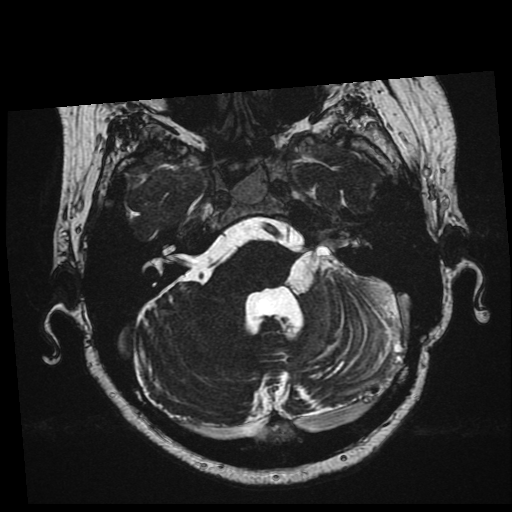
Axial 1.5 T MRI through the temporal bones and posterior fossa of a woman; standard radiological display.
High-resolution T2-weighted (FIESTA), slice 40 of 72 (counted upward, 0.5 mm apart).
FINDINGS:
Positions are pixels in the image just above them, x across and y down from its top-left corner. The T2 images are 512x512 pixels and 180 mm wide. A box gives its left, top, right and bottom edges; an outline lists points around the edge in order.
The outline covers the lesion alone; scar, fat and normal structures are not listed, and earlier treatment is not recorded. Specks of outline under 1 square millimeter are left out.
Vestibular schwannoma on the left, outline (341, 239), (324, 239), (315, 250), (303, 254), (294, 262), (290, 270), (288, 280), (289, 285), (291, 286), (291, 291), (294, 295), (301, 295), (310, 288), (321, 265), (322, 259), (335, 252), (336, 247), (342, 242). It measures 26 x 10 mm on this slice (longest diameter and the width at right angles to it).
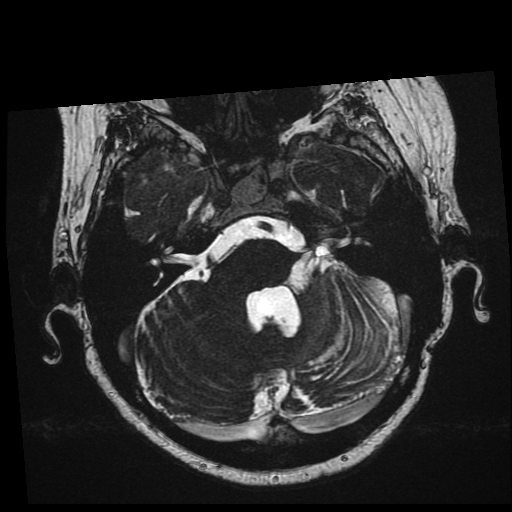
1 mm higher: slice 42/72.
Schwannoma, outline (341, 238), (327, 238), (323, 241), (318, 241), (311, 246), (311, 250), (308, 253), (303, 254), (293, 265), (286, 283), (295, 294), (301, 295), (305, 292), (315, 268), (325, 256), (328, 256), (336, 247), (340, 246). It measures 25 x 9.2 mm on this slice (longest diameter and the width at right angles to it).
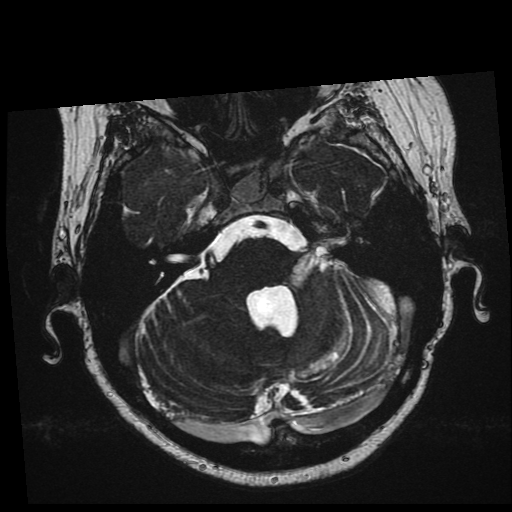
1 mm higher: slice 44/72.
Schwannoma, outline (332, 237), (318, 240), (311, 245), (311, 251), (302, 256), (295, 266), (290, 277), (290, 286), (295, 289), (301, 289), (310, 280), (318, 265), (318, 259), (327, 255), (331, 249), (338, 248). It measures 23 x 7.8 mm on this slice (longest diameter and the width at right angles to it).
Summary:
Largest axial size 26 x 10 mm, craniocaudal extent 18 mm, volume 1.4 cm³ (from the T2 outlines on all slices).